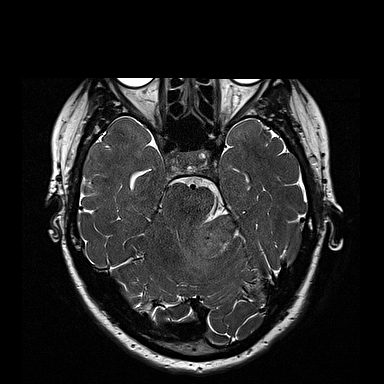
Axial 3 T MRI through the temporal bones and posterior fossa of a female patient; standard radiological display.
Slice 62 of 80, T2-weighted 3D SPACE (0.5 mm spacing, numbered from below).
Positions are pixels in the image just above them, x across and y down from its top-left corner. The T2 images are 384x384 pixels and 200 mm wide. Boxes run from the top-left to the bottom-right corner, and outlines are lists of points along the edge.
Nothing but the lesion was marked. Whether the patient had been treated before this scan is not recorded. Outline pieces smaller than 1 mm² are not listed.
Acoustic neuroma (vestibular schwannoma) on the left, outline [229,215], [219,215], [214,220], [206,222], [195,231], [193,236], [193,248], [198,255], [217,257], [224,246], [231,241], [236,229], [236,224], [232,221]. It measures 26 x 18 mm on this slice (longest diameter and the width at right angles to it). Compared with the bright fluid it appears gray.
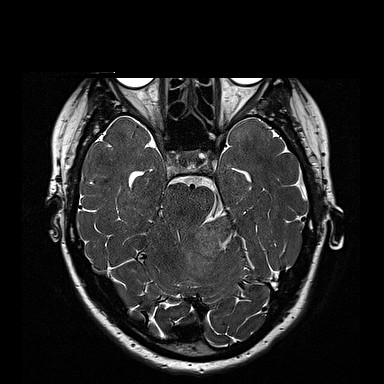
Slice 64 of 80, 1 mm higher.
Tumor: outline [228,218], [222,216], [212,222], [205,223], [196,230], [194,237], [194,247], [199,254], [202,256], [216,256], [222,251], [223,244], [232,235], [232,225]. It measures 24 x 17 mm on this slice (longest diameter and the width at right angles to it).
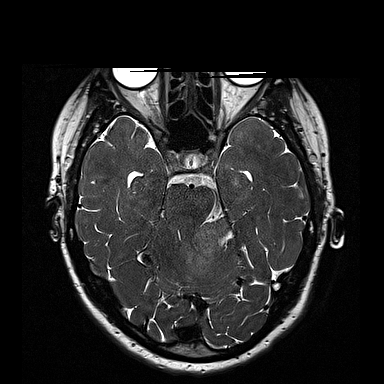
Slice 66 of 80, 1 mm higher.
Tumor: outline [227,219], [219,218], [217,221], [204,223], [194,235], [194,245], [196,249], [204,252], [213,252], [221,246], [221,240], [223,240], [229,232], [229,224]. It measures 22 x 15 mm on this slice (longest diameter and the width at right angles to it). Compared with the bright fluid it appears gray.
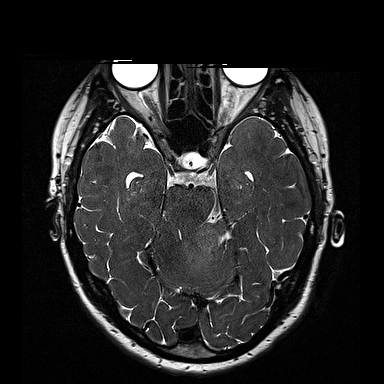
Slice 68 of 80, 1 mm higher.
Tumor: outline [224,221], [217,222], [216,224], [203,224], [201,228], [199,228], [199,231], [196,235], [196,241], [199,250], [208,251], [219,244], [225,235]. It measures 20 x 13 mm on this slice (longest diameter and the width at right angles to it). Compared with the bright fluid it appears gray.
These levels pass through the upper part of the tumor, which is 35 mm tall in all.